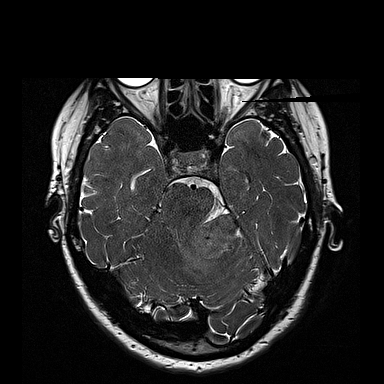
Routine MRI of the internal auditory meatuses and cerebellopontine angles, axial plane, 3 T, female patient. The patient's left is on the viewer's right.
T2-weighted 3D SPACE, slice 61 of 80 (counted upward, 0.5 mm apart).
FINDINGS:
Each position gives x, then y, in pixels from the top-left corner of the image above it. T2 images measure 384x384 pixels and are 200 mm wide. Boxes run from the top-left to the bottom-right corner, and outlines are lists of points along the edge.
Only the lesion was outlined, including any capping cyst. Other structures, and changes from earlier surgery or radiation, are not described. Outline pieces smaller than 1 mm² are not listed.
Left vestibular schwannoma: outline (229, 214), (220, 215), (214, 220), (205, 222), (194, 228), (190, 237), (190, 247), (197, 255), (217, 257), (230, 247), (237, 233), (237, 225). It measures 27 x 20 mm on this slice (longest diameter and the width at right angles to it). It is darker than the cerebrospinal fluid.
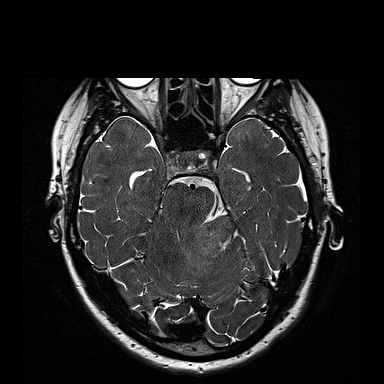
1 mm higher: slice 63/80.
Tumor: outline (227, 215), (215, 218), (215, 220), (201, 225), (201, 227), (196, 230), (194, 234), (194, 250), (198, 255), (211, 256), (220, 252), (224, 244), (232, 238), (234, 224). It measures 26 x 18 mm on this slice (longest diameter and the width at right angles to it).
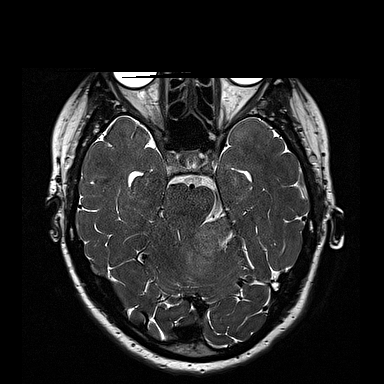
1 mm higher: slice 65/80.
Tumor: outline (227, 217), (221, 217), (216, 221), (208, 221), (194, 233), (192, 237), (192, 246), (196, 252), (202, 256), (212, 256), (221, 250), (221, 246), (223, 245), (224, 241), (228, 238), (229, 234), (233, 232). It measures 24 x 16 mm on this slice (longest diameter and the width at right angles to it).
IMPRESSION:
These levels pass through the upper part of the tumor, which is 35 mm tall in all.